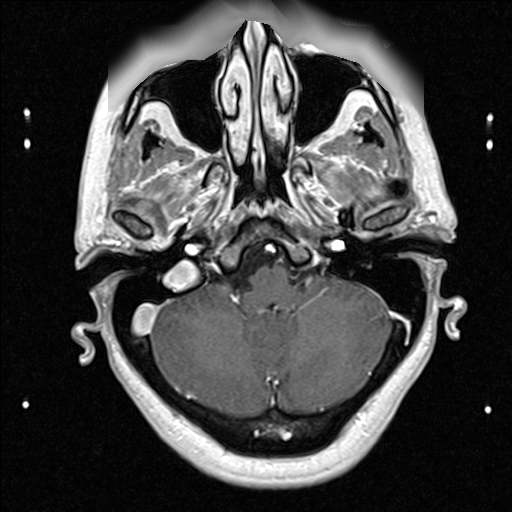
Stereotactic planning MRI (1.5 T), axial, 54-year-old female patient. Standard radiological display.
Slice 33 of 120, contrast-enhanced T1-weighted 3D gradient-echo (1.5 mm spacing, numbered from below).
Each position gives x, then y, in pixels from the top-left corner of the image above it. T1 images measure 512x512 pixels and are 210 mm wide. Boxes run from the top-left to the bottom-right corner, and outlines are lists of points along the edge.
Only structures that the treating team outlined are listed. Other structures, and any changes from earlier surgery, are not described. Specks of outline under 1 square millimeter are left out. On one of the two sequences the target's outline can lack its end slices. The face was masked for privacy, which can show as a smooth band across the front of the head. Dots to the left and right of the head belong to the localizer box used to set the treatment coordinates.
On the patient's right side there is a vestibular schwannoma: box (x1=222 y1=286 x2=226 y2=289). Longest in-plane diameter 2 mm, perpendicular width 1.9 mm. The tumor's outline begins on this slice and continues upward.
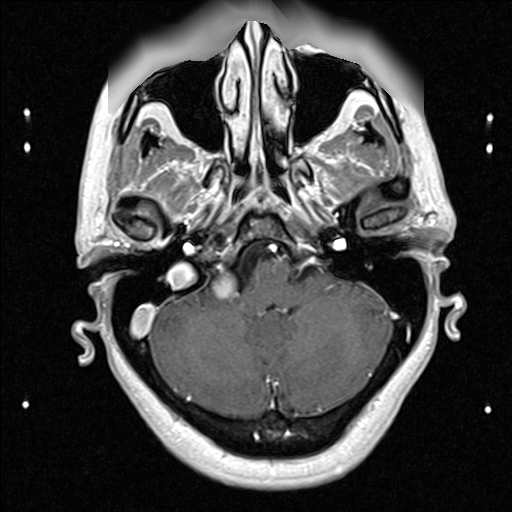
Next slice up, contrast-enhanced T1-weighted 3D gradient-echo (34 of 120).
The tumor on this image: box (x1=213 y1=275 x2=235 y2=298). Longest in-plane diameter 10 mm, perpendicular width 8.8 mm. The lesion enhances fairly homogeneously.
These levels pass through the lower part of a right vestibular schwannoma that spans 21 mm from bottom to top.